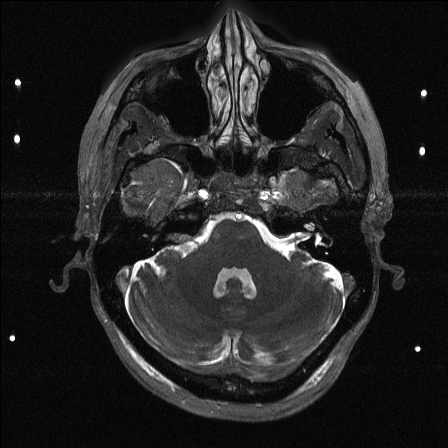
Axial MRI of the head at 1.5 T in a 54-year-old female patient, acquired for Gamma Knife radiosurgery planning. The patient's right is on the left of the image.
Slice 9 of 80, heavily T2-weighted 3D CISS (1.5 mm spacing, numbered from below).
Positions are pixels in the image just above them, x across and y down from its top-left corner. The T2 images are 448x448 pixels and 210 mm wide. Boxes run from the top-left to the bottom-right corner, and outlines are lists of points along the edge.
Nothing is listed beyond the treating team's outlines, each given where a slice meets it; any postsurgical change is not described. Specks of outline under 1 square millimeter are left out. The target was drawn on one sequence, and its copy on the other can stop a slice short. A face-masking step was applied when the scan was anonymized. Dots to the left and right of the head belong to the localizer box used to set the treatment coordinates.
Right vestibular schwannoma: box {"left": 176, "top": 234, "right": 195, "bottom": 253}. On this slice it is 9.4 mm along its longest axis and 8.5 mm across.
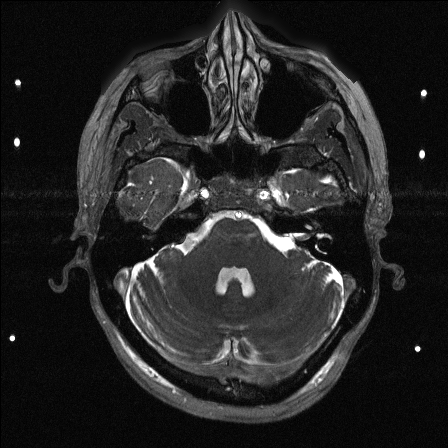
Heavily T2-weighted 3D CISS, one slice higher (10/80).
The tumor on this image: box {"left": 183, "top": 237, "right": 191, "bottom": 248}. On this slice it is 5.3 mm along its longest axis and 4.3 mm across.
These levels pass through the upper part of a right vestibular schwannoma that spans 10 mm from bottom to top.